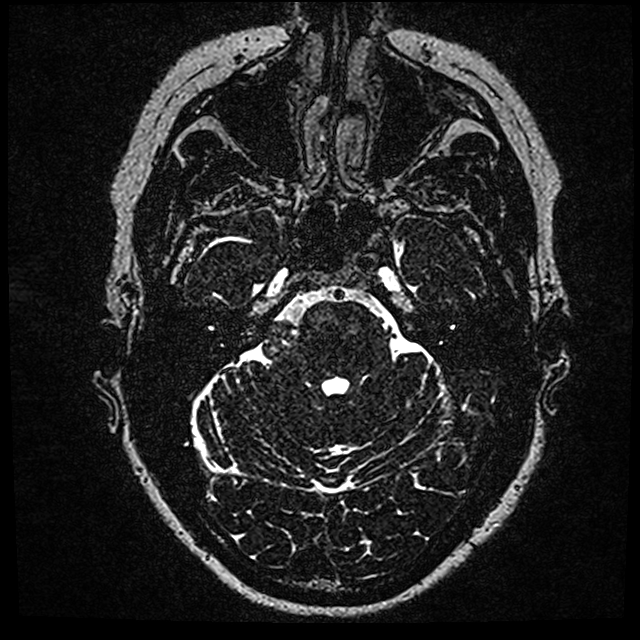
Routine clinical MRI of the inner ear region (axial, 1.5 T), female patient; right side of the patient on the left.
Slice 43 of 72, high-resolution T2-weighted (SPACE) (0.6 mm spacing, numbered from below).
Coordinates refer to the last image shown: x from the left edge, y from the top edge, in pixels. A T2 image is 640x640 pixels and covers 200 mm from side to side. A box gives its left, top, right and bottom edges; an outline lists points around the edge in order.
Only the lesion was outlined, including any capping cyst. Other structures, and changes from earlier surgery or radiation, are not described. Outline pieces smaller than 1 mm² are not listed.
There is a right-sided vestibular schwannoma (acoustic neuroma), outline [272, 323], [263, 345], [264, 355], [274, 359], [287, 359], [298, 347], [299, 333], [297, 329], [290, 323]. Longest in-plane diameter 13 mm, perpendicular width 12 mm. Compared with the bright fluid it appears gray.
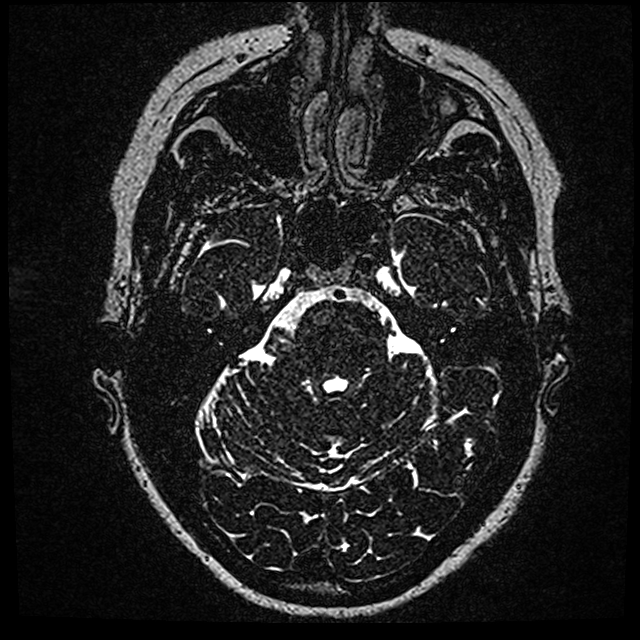
Slice 45 of 72, 1.2 mm higher.
Schwannoma, outline [280, 328], [273, 329], [264, 345], [267, 354], [270, 354], [273, 357], [282, 357], [290, 352], [291, 348], [290, 336], [286, 332], [284, 332], [283, 329]. Longest in-plane diameter 9.3 mm, perpendicular width 8.4 mm.
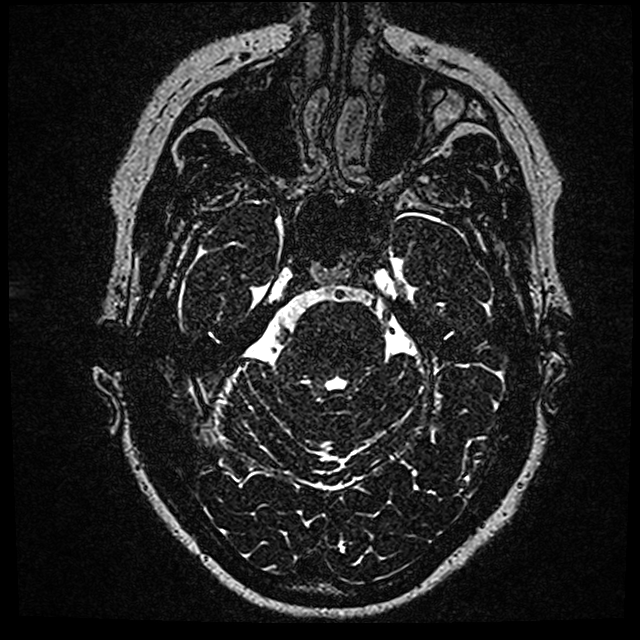
Slice 47 of 72, 1.2 mm higher.
Schwannoma, box left=281, top=329, right=289, bottom=343. Longest in-plane diameter 5 mm, perpendicular width 3.7 mm. This slice clips the upper edge of the tumor.
These levels pass through the upper part of the tumor, which is 15 mm tall in all.